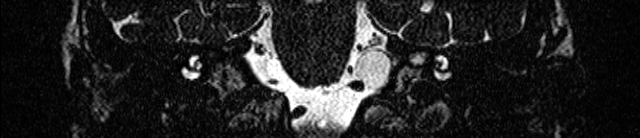
Coronal 1.5 T MRI through the temporal bones and posterior fossa of a man; standard radiological display. The slices were reformatted from a 3D acquisition.
Slice 31 of 100, thin-slice T2-weighted (0.4 mm spacing, numbered from anterior to posterior).
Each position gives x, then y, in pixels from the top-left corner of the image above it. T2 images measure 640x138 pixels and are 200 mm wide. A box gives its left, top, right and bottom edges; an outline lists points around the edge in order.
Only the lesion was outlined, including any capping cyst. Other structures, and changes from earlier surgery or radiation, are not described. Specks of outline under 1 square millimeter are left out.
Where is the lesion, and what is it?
Vestibular schwannoma on the left, outline [353,72], [356,78], [365,82], [366,90], [383,90], [384,86], [390,82], [394,63], [400,59], [414,59], [414,57], [397,56], [394,52], [369,49], [357,58]. Longest in-plane diameter 20 mm, perpendicular width 13 mm.
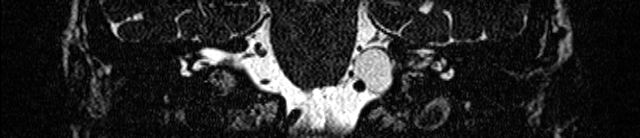
Slice 34 of 100.
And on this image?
Schwannoma, outline [351,73], [359,81], [365,82], [365,89], [370,93], [383,95], [389,93], [388,88], [392,86], [402,62], [429,64], [430,59], [421,58], [416,52], [388,52], [385,48], [369,47], [360,51], [355,57]. Longest in-plane diameter 25 mm, perpendicular width 16 mm.
These levels pass through the front part of the tumor, which measures 29 mm from front to back in all.